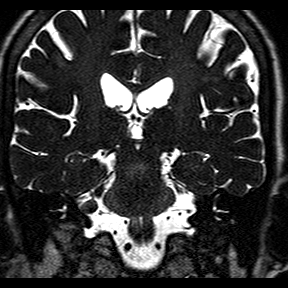
Routine clinical MRI of the inner ear region (coronal, 1.5 T), woman; right side of the patient on the left.
Slice 27 of 40, high-resolution T2-weighted (DRIVE) (0.7 mm spacing, numbered from anterior to posterior).
Findings:
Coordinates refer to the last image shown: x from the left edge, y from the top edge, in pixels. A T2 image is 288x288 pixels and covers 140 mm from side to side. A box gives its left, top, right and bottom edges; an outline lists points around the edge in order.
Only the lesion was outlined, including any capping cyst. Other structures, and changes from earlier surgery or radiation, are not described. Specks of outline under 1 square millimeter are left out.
There is a right-sided vestibular schwannoma, outline [95, 201], [94, 202], [88, 201], [87, 203], [85, 203], [84, 206], [81, 207], [82, 208], [82, 213], [92, 213], [92, 212], [95, 212], [96, 210], [98, 210], [98, 206], [95, 203]. On this slice it is 8.5 mm along its longest axis and 6.7 mm across. Its signal is lower than that of CSF on this sequence.
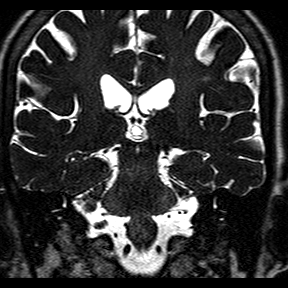
Slice 29 of 40.
Schwannoma, box left=86, top=203, right=97, bottom=211. On this slice it is 5.6 mm along its longest axis and 5.1 mm across.
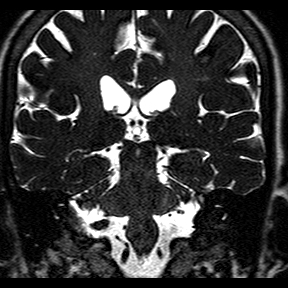
Slice 31 of 40.
Schwannoma, box left=86, top=204, right=95, bottom=207. On this slice it is 4.4 mm along its longest axis and 2.2 mm across.
Impression:
These levels pass through the back part of a right vestibular schwannoma that spans 11 mm from front to back.